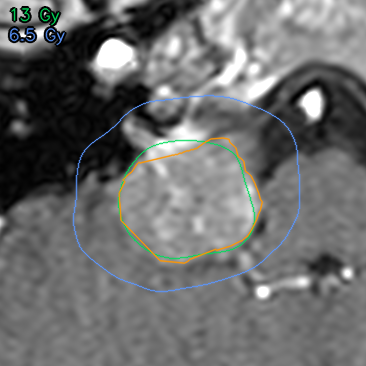
Close-up axial MR images (50 mm field) with the lines of a single-session Gamma Knife plan; 37-year-old woman, patient's left on the viewer's right.
Lower level, post-gadolinium T1-weighted.
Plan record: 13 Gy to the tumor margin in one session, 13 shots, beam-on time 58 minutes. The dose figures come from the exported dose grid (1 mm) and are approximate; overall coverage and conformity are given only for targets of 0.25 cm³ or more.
A right vestibular schwannoma is outlined in orange. The prescription dose of 13 Gy is drawn in green and the 6.5 Gy isodose in blue. The prescription line covers about 94% of the target on this slice.
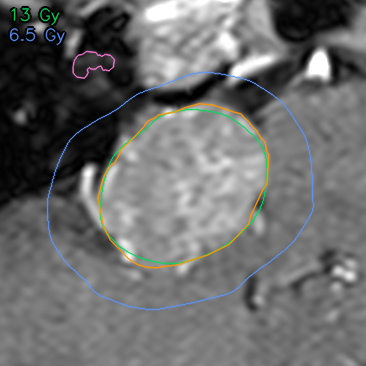
Post-gadolinium T1-weighted, largest cross-section of the target.
Pink: the right cochlea. The prescription line covers about 95% of the target on this slice. On this slice the 6.5 Gy line does not reach the cochlea.
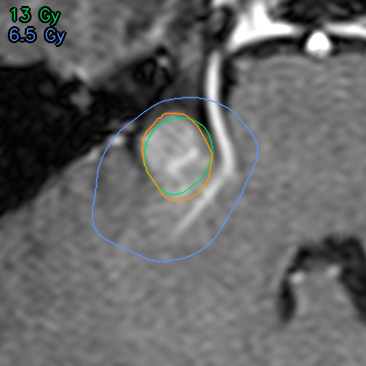
Post-gadolinium T1-weighted, upper part of the target.
The prescription line covers about 84% of the target on this slice.
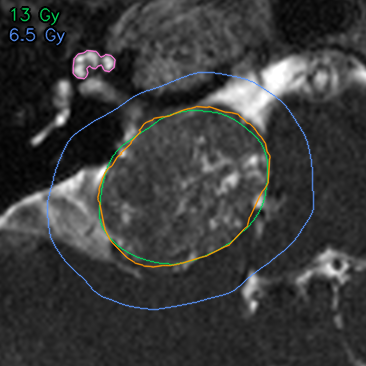
High-resolution T2-weighted (CISS), level of the cochlea.
The prescription line covers about 96% of the target on this slice. On this slice the 6.5 Gy line does not reach the cochlea.
The 13 Gy line is the 42% isodose (maximum about 31 Gy). It encloses 5.6 cm³ and covers about 94% of the 5.6 cm³ target, with selectivity near 0.95, a Paddick index near 0.89 and a gradient index near 2.7.
Whole-cochlea dose: mean ~2.8 Gy, maximum ~3.6 Gy.